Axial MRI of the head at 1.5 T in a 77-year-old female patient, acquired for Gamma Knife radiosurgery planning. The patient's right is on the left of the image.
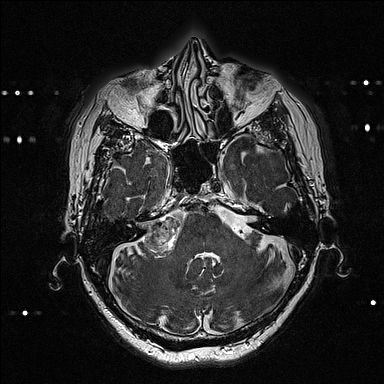
Slice 28 of 40, T2-weighted 3D turbo spin-echo (1.5 mm spacing, numbered from below).
FINDINGS:
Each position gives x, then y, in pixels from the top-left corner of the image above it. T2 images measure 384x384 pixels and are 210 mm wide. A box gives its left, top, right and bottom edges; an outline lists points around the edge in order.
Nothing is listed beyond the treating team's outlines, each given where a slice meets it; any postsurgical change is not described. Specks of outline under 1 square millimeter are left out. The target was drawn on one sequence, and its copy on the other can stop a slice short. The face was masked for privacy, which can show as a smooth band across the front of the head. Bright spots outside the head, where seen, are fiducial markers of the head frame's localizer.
On the patient's right side there is an acoustic neuroma (vestibular schwannoma): box {"x1": 138, "y1": 216, "x2": 180, "y2": 257}. On this slice it is 24 mm along its longest axis and 22 mm across.
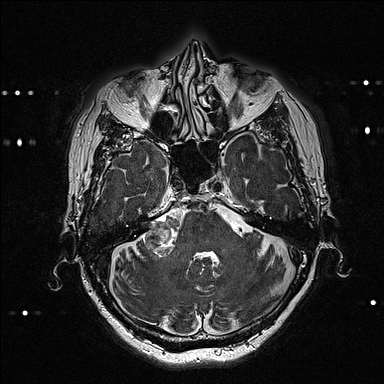
T2-weighted 3D turbo spin-echo, one slice higher (29/40).
Schwannoma, box {"x1": 144, "y1": 216, "x2": 179, "y2": 256}. On this slice it is 22 mm along its longest axis and 18 mm across.
Summary:
These levels pass through the middle part of a right acoustic neuroma (vestibular schwannoma) that spans 18 mm from bottom to top.